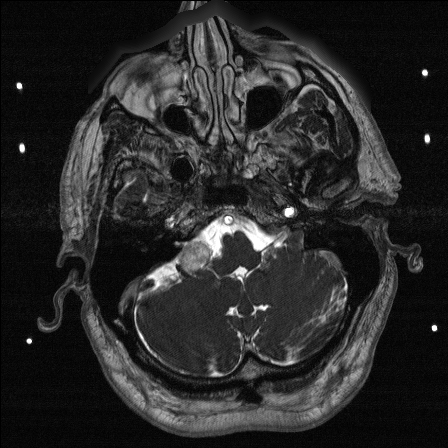
58-year-old male patient. Axial 1.5 T MRI through the skull base and posterior fossa, done to plan Gamma Knife treatment; right side of the patient on the left.
CISS image, slice 18/80 from the bottom; slice spacing 1.5 mm.
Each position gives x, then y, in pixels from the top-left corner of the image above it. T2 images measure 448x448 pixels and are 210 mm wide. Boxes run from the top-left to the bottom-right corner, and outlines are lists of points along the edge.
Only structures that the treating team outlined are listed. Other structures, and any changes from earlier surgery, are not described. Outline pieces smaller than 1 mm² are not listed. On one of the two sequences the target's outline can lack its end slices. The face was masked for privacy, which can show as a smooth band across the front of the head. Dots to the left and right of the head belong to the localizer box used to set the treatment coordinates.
Vestibular schwannoma on the right, outline [204, 243], [210, 252], [207, 260], [200, 268], [194, 272], [187, 271], [183, 269], [179, 260], [182, 251], [191, 241], [198, 241]. Longest in-plane diameter 16 mm, perpendicular width 12 mm. Its signal is lower than that of CSF on this sequence.
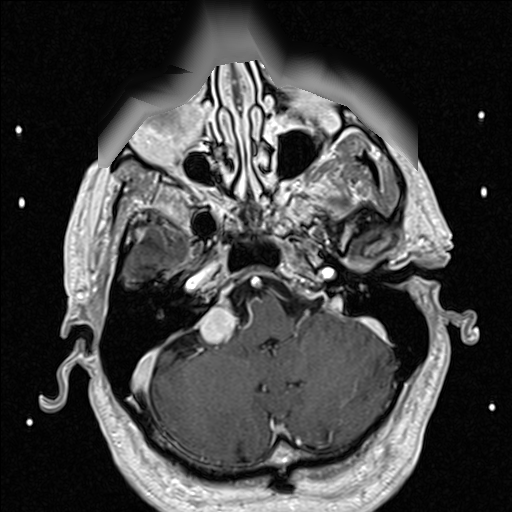
Contrast-enhanced T1-weighted image at about the same level (slice 40 of 120).
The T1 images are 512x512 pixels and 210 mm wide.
Tumor: outline [222, 305], [229, 308], [235, 316], [236, 326], [228, 337], [218, 344], [208, 343], [203, 339], [200, 333], [201, 319], [213, 307]. Longest in-plane diameter 17 mm, perpendicular width 14 mm. The lesion enhances fairly homogeneously.
Right cochlea: box left=177, top=298, right=183, bottom=304.
This level passes through the lower part of a right vestibular schwannoma that spans 24 mm from bottom to top.
The shortest distance from the tumor to the cochlea, over all slices, is 1 mm.